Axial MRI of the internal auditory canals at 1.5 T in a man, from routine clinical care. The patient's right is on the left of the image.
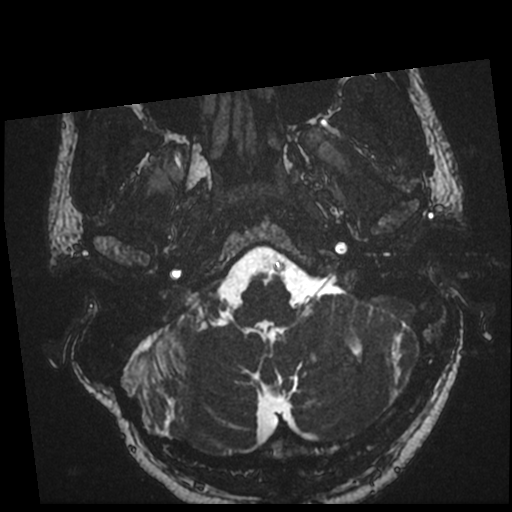
Slice 18 of 84, heavily T2-weighted 3D FIESTA (0.4 mm spacing, numbered from below).
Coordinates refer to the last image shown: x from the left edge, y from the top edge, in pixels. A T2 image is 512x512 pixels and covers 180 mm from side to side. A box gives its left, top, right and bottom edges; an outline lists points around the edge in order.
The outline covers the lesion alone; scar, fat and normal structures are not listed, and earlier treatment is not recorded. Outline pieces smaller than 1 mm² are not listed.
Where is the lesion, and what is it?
On the patient's right side there is a vestibular schwannoma (acoustic neuroma): 2 parts, box (x1=199 y1=320 x2=207 y2=330); box (x1=213 y1=283 x2=221 y2=288).
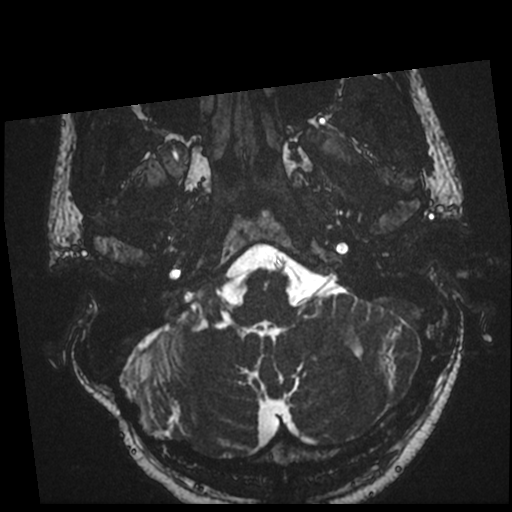
Slice 21 of 84, 1.2 mm higher.
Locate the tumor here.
Tumor: 3 parts, box (x1=191 y1=317 x2=209 y2=332); box (x1=213 y1=274 x2=233 y2=290); box (x1=196 y1=289 x2=203 y2=299).
These levels pass through the lower part of a right vestibular schwannoma (acoustic neuroma) that spans 15 mm from bottom to top.